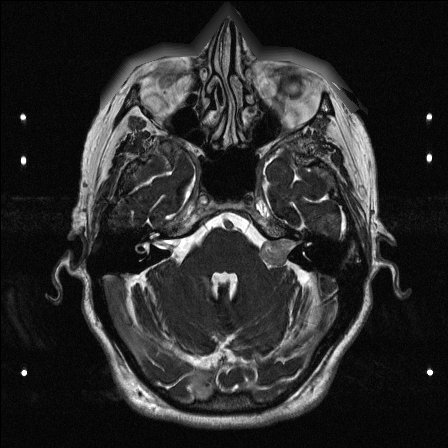
Stereotactic planning MRI (1.5 T), axial, 84-year-old female patient. Standard radiological display.
Thin-slice T2-weighted CISS, slice 32 of 80 (counted upward, 1.5 mm apart).
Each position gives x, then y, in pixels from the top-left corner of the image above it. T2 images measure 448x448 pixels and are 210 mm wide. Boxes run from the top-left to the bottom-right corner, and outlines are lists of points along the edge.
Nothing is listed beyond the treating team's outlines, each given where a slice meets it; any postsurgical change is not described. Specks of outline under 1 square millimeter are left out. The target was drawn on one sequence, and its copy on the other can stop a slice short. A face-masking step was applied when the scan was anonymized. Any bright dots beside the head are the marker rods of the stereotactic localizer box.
Vestibular schwannoma (acoustic neuroma) on the left, box {"left": 261, "top": 241, "right": 289, "bottom": 266}. On this slice it is 14 mm along its longest axis and 14 mm across. Its signal is lower than that of CSF on this sequence.
The left cochlea: box {"left": 295, "top": 234, "right": 299, "bottom": 238}.
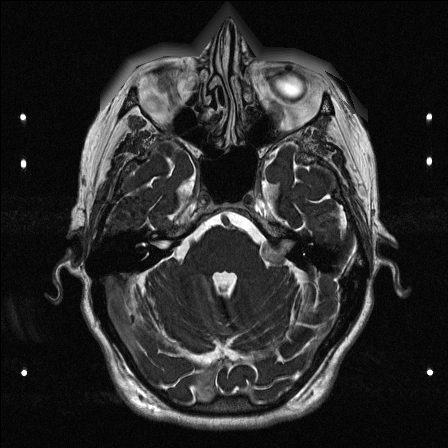
Thin-slice T2-weighted CISS, one slice higher (33/80).
Schwannoma, box {"left": 262, "top": 242, "right": 286, "bottom": 267}. On this slice it is 14 mm along its longest axis and 11 mm across. It is darker than the cerebrospinal fluid.
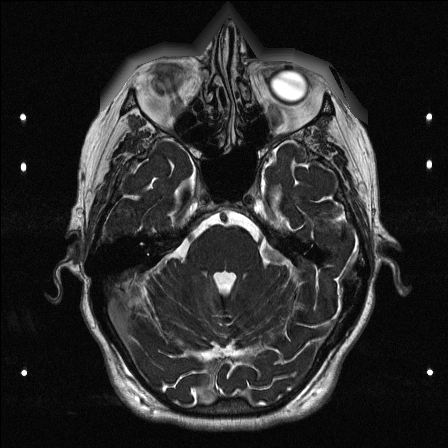
Thin-slice T2-weighted CISS, one slice higher (34/80).
Schwannoma, box {"left": 264, "top": 247, "right": 284, "bottom": 264}. On this slice it is 10 mm along its longest axis and 6.4 mm across. It is darker than the cerebrospinal fluid.
These levels pass through the upper part of a left vestibular schwannoma (acoustic neuroma) that spans 10 mm from bottom to top.
At their closest over all slices, the outlines of the tumor and the cochlea are 3 mm apart.